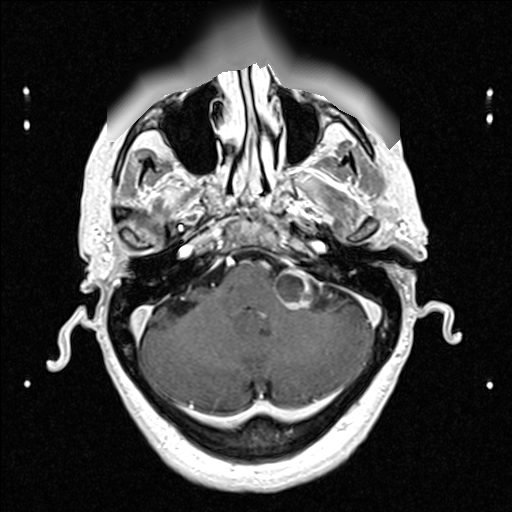
63-year-old woman. Axial 1.5 T MRI through the skull base and posterior fossa, done to plan Gamma Knife treatment; right side of the patient on the left.
T1-weighted with contrast image, slice 38/120 from the bottom; slice spacing 1.5 mm.
FINDINGS:
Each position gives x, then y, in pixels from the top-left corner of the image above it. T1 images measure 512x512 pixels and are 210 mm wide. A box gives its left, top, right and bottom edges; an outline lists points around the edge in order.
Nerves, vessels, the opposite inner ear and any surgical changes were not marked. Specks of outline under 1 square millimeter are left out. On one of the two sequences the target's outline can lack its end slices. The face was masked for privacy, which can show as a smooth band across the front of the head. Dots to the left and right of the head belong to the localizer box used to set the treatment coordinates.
On the patient's left side there is an acoustic neuroma (vestibular schwannoma): outline [335,304], [331,311], [323,315], [311,314], [305,309], [289,310], [281,303], [274,291], [275,278], [285,270], [297,268], [328,285], [335,295]. On this slice it is 27 mm along its longest axis and 17 mm across. It is largely non-enhancing inside, a cystic-looking pattern.
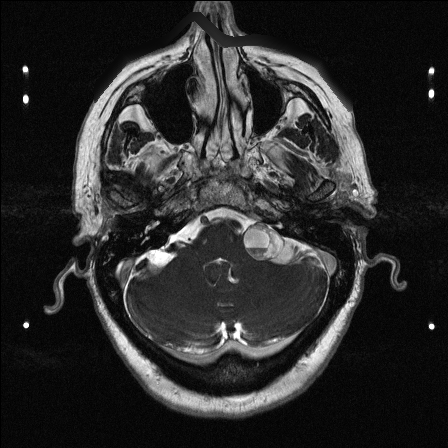
Heavily T2-weighted 3D CISS image at about the same level (slice 39 of 80).
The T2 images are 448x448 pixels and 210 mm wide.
The tumor on this image: outline [296,257], [290,263], [285,266], [273,264], [267,259], [255,259], [247,253], [242,243], [244,232], [249,227], [256,224], [267,225], [288,239], [295,246]. On this slice it is 27 mm along its longest axis and 17 mm across.
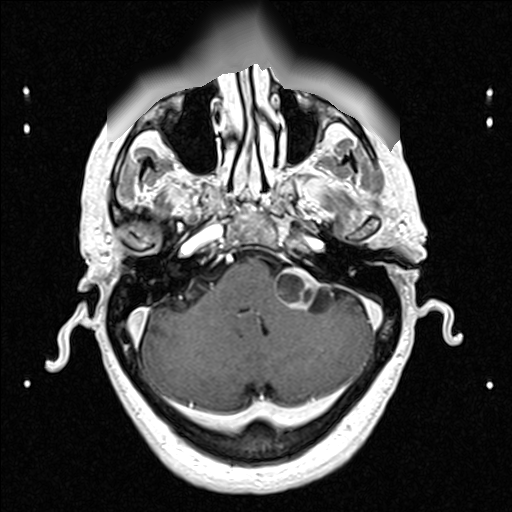
Next slice up, T1-weighted with contrast (39 of 120).
The tumor on this image: outline [329,311], [321,316], [312,315], [303,310], [287,307], [275,295], [274,282], [278,276], [286,268], [294,266], [305,270], [319,283], [329,285], [335,291], [336,298], [335,306]. On this slice it is 27 mm along its longest axis and 17 mm across. Much of its interior does not enhance and looks cystic.
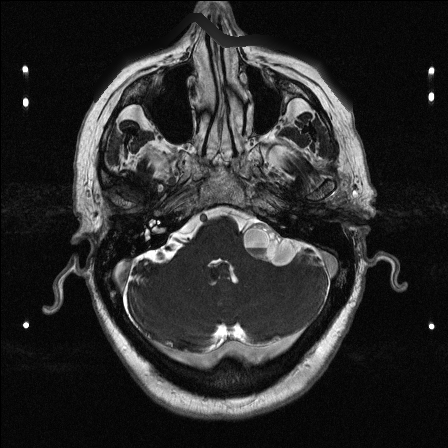
Heavily T2-weighted 3D CISS image at about the same level (slice 40 of 80).
The tumor on this image: outline [296,257], [291,262], [283,266], [273,265], [270,262], [256,259], [244,249], [243,237], [249,227], [253,224], [261,223], [266,225], [294,243], [296,251]. On this slice it is 26 mm along its longest axis and 17 mm across.
IMPRESSION:
These levels pass through the lower part of a left acoustic neuroma (vestibular schwannoma) that spans 28 mm from bottom to top.